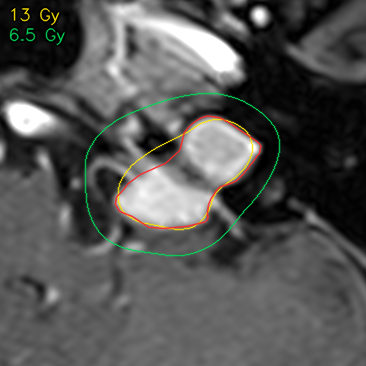
Gamma Knife treatment plan for a 58-year-old woman, shown on enlarged axial MRI (50 mm across). The patient's right is on the left of the image.
Lower level, post-gadolinium T1-weighted.
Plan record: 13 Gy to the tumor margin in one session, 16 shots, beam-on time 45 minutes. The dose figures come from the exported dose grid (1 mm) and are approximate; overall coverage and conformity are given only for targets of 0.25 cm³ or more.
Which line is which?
Red: the target, a left vestibular schwannoma (acoustic neuroma). Yellow: the 13 Gy prescription isodose line. Green: the 6.5 Gy line, half the prescription. On this slice about 95% of the target is inside the prescription isodose.
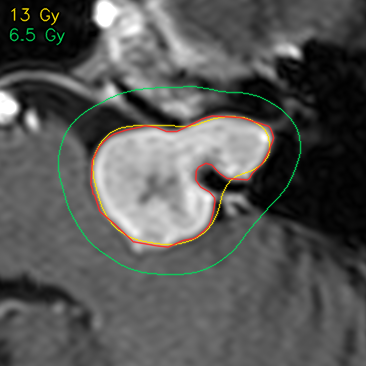
Level of the largest cross-section, post-gadolinium T1-weighted.
On this slice about 97% of the target is inside the prescription isodose.
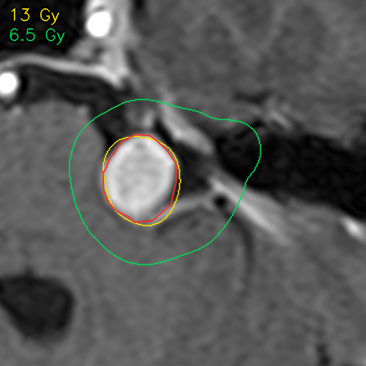
Post-gadolinium T1-weighted, upper part of the target.
On this slice about 98% of the target is inside the prescription isodose.
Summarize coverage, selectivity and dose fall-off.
Target 3.1 cm³; prescription isodose volume 3.4 cm³; coverage ~95%; selectivity ~0.88; Paddick conformity index ~0.83; gradient index ~2.8; maximum dose ~26 Gy (prescription at the 50% isodose).